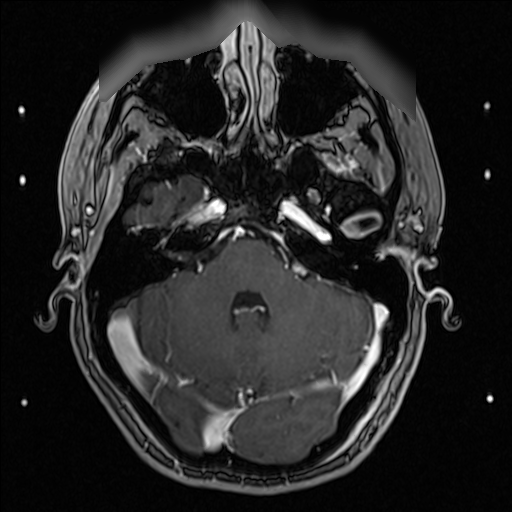
51-year-old female patient. Axial 3 T MRI through the skull base and posterior fossa, done to plan Gamma Knife treatment; right side of the patient on the left.
T1-weighted with contrast image, slice 37/120 from the bottom; slice spacing 1.5 mm.
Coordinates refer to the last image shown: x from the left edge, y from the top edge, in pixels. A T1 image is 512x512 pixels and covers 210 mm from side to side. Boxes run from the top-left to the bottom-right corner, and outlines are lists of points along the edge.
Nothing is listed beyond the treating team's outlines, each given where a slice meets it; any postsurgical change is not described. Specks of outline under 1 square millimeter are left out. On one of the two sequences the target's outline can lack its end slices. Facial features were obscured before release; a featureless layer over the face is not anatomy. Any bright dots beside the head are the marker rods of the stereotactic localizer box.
Left acoustic neuroma (vestibular schwannoma): box {"left": 292, "top": 264, "right": 307, "bottom": 275}. It measures 6.3 x 3.6 mm on this slice (longest diameter and the width at right angles to it). It is bright after contrast. This slice clips the lower edge of the tumor.
The left cochlea: box {"left": 328, "top": 248, "right": 342, "bottom": 257}.
This level passes through the lower part of a left acoustic neuroma (vestibular schwannoma) that spans 12 mm from bottom to top.
The shortest distance from the tumor to the cochlea, over all slices, is 2.6 mm.